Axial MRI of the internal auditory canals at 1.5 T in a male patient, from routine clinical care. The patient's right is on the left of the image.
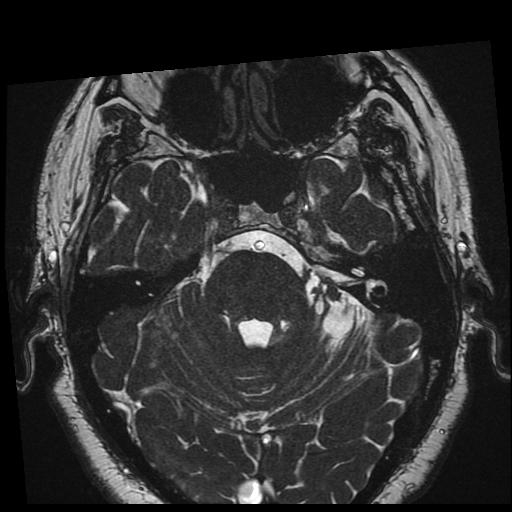
Slice 53 of 68, FIESTA (0.5 mm spacing, numbered from below).
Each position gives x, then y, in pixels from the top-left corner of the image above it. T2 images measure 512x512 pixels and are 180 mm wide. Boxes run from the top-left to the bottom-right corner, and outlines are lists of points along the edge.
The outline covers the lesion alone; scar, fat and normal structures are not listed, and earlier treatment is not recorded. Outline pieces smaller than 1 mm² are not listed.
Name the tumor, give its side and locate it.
Vestibular schwannoma on the left, box x1=325, y1=278, x2=339, y2=301. On this slice it is 9.4 mm along its longest axis and 4.9 mm across.
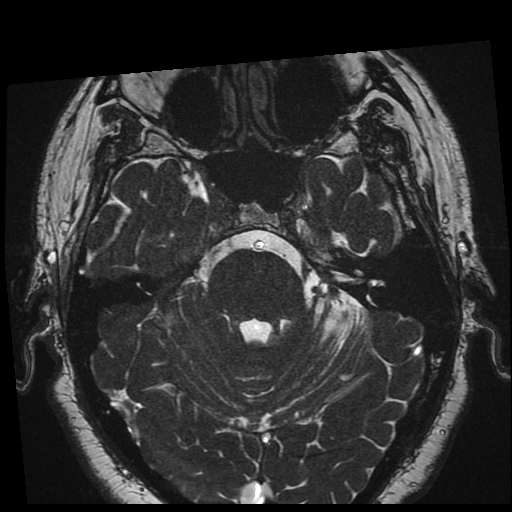
Slice 55 of 68, 1 mm higher.
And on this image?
Schwannoma, box x1=321, y1=274, x2=337, y2=296. On this slice it is 9.2 mm along its longest axis and 4.8 mm across.
These levels pass through the upper part of the tumor, which is 16 mm tall in all.